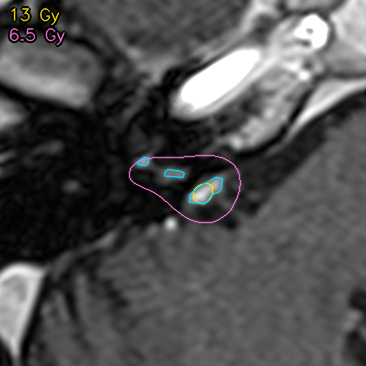
Gamma Knife treatment plan for a 66-year-old woman, shown on enlarged axial MRI (50 mm across). The patient's right is on the left of the image.
Lower level, contrast-enhanced T1-weighted 3D gradient-echo.
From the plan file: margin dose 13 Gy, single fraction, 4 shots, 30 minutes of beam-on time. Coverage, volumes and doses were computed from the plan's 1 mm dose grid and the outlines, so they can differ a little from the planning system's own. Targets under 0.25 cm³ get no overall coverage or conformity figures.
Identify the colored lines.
A right acoustic neuroma (vestibular schwannoma) is outlined in cyan. The prescription dose of 13 Gy is drawn in yellow and the 6.5 Gy isodose in pink. The prescription line covers about 42% of the target on this slice.
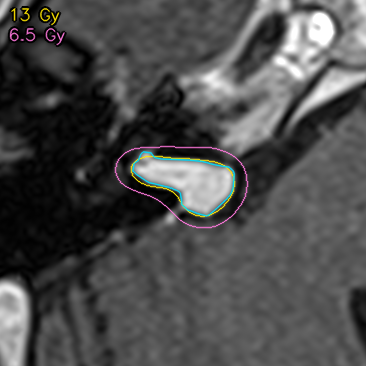
Level of the largest cross-section, contrast-enhanced T1-weighted 3D gradient-echo.
On this slice about 98% of the target is inside the prescription isodose.
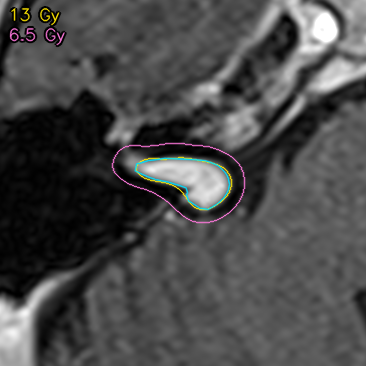
Contrast-enhanced T1-weighted 3D gradient-echo, upper part of the target.
Here practically all of the target lies within the prescription isodose.
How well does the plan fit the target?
Target 0.27 cm³; prescription isodose volume 0.28 cm³; coverage ~91%; selectivity ~0.86; Paddick conformity index ~0.78; gradient index ~2.9; maximum dose ~27 Gy (prescription at the 47% isodose).